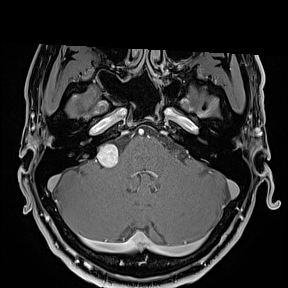
Axial MRI of the internal auditory canals at 3 T in a man, from routine clinical care. The patient's right is on the left of the image.
Contrast-enhanced T1-weighted image, slice 23/44 from the bottom; slice spacing 1 mm.
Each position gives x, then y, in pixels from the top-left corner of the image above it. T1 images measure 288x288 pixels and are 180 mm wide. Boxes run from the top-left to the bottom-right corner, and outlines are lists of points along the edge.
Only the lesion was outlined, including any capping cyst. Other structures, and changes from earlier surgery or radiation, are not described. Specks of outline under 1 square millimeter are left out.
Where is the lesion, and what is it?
There is a right-sided vestibular schwannoma, box [97, 144, 118, 167]. On this slice it is 16 mm along its longest axis and 15 mm across. It enhances strongly and fairly evenly.
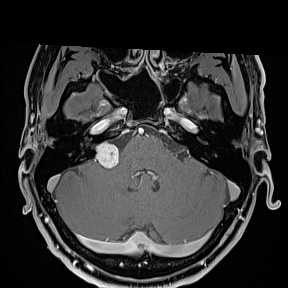
1 mm higher: slice 24/44.
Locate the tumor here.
Tumor: box [96, 142, 119, 170]. On this slice it is 18 mm along its longest axis and 15 mm across. It enhances and is brighter than brain.
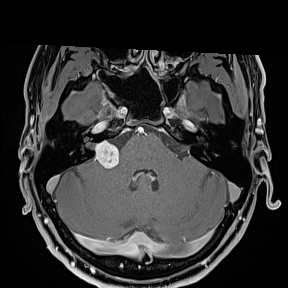
1 mm higher: slice 25/44.
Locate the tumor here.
Tumor: box [95, 140, 119, 169]. On this slice it is 19 mm along its longest axis and 16 mm across.
These levels pass through the middle part of a right vestibular schwannoma that spans 14 mm from bottom to top.